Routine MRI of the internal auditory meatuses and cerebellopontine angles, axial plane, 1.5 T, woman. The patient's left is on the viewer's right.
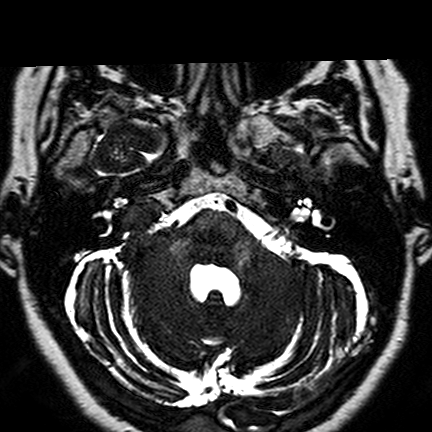
Slice 37 of 72, high-resolution T2-weighted (DRIVE) (0.6 mm spacing, numbered from below).
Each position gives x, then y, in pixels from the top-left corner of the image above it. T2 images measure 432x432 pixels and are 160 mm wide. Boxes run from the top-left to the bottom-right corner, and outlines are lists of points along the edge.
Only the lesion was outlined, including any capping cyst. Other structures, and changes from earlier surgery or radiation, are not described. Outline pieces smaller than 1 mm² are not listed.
Right vestibular schwannoma (acoustic neuroma): outline (x=155, y=198), (x=151, y=196), (x=140, y=196), (x=135, y=198), (x=135, y=202), (x=126, y=209), (x=124, y=216), (x=120, y=220), (x=122, y=229), (x=125, y=232), (x=145, y=231), (x=152, y=225), (x=152, y=222), (x=154, y=220), (x=158, y=220), (x=159, y=213), (x=161, y=211), (x=161, y=205). It measures 17 x 12 mm on this slice (longest diameter and the width at right angles to it). Its signal is lower than that of CSF on this sequence.
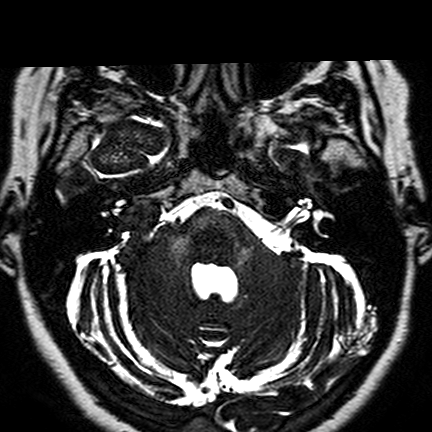
Slice 39 of 72.
Schwannoma, outline (x=161, y=202), (x=157, y=199), (x=142, y=198), (x=133, y=203), (x=129, y=208), (x=122, y=212), (x=122, y=217), (x=118, y=223), (x=118, y=231), (x=135, y=231), (x=137, y=234), (x=145, y=234), (x=149, y=232), (x=157, y=223), (x=157, y=219), (x=161, y=213). It measures 19 x 12 mm on this slice (longest diameter and the width at right angles to it).
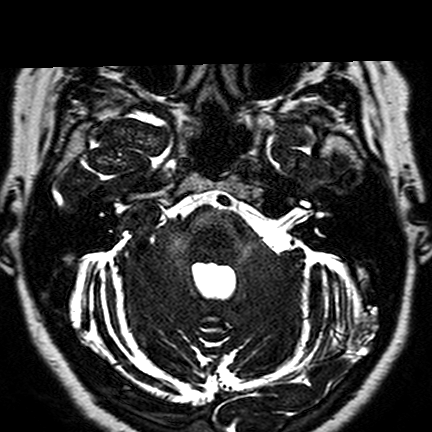
Slice 41 of 72.
Schwannoma, outline (x=156, y=202), (x=143, y=201), (x=130, y=207), (x=122, y=214), (x=121, y=219), (x=117, y=223), (x=118, y=232), (x=124, y=233), (x=131, y=231), (x=134, y=234), (x=136, y=241), (x=147, y=238), (x=161, y=219), (x=161, y=209), (x=157, y=206). It measures 18 x 13 mm on this slice (longest diameter and the width at right angles to it).
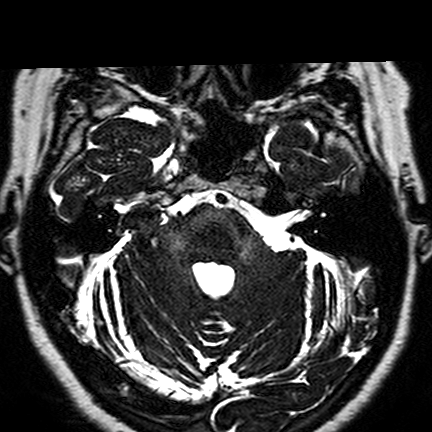
Slice 43 of 72.
Schwannoma, outline (x=123, y=215), (x=123, y=228), (x=134, y=229), (x=146, y=237), (x=153, y=237), (x=154, y=233), (x=159, y=227), (x=161, y=219), (x=161, y=213), (x=158, y=209), (x=151, y=209), (x=146, y=205), (x=142, y=204), (x=136, y=205), (x=127, y=211), (x=125, y=215). It measures 15 x 13 mm on this slice (longest diameter and the width at right angles to it).
The tumor is at its widest on slice 39: 19 x 12 mm. Over all slices it is 15 mm tall, with a volume of 1.7 cm³.